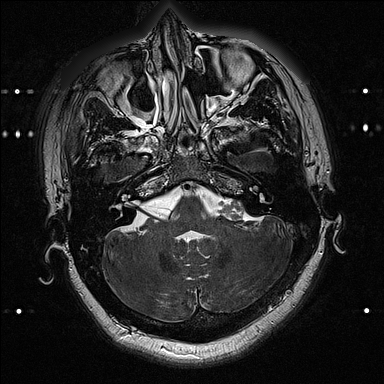
Axial MRI of the head at 1.5 T in a 39-year-old female patient, acquired for Gamma Knife radiosurgery planning. The patient's right is on the left of the image.
Thin-slice T2-weighted TSE, slice 17 of 40 (counted upward, 1.5 mm apart).
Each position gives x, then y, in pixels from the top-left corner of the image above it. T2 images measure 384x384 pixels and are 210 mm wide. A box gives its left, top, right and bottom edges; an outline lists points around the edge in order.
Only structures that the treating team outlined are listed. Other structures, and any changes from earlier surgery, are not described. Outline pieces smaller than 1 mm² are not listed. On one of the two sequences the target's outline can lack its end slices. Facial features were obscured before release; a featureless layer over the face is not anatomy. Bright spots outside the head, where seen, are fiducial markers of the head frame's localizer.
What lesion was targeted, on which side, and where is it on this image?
There is a left-sided vestibular schwannoma, box {"x1": 218, "y1": 199, "x2": 244, "y2": 221}. Longest in-plane diameter 16 mm, perpendicular width 11 mm.
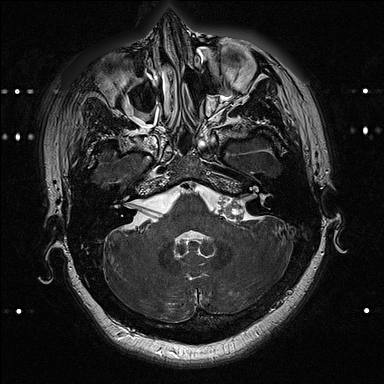
Thin-slice T2-weighted TSE, one slice higher (18/40).
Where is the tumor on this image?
Schwannoma, box {"x1": 218, "y1": 196, "x2": 244, "y2": 221}. Longest in-plane diameter 16 mm, perpendicular width 13 mm.
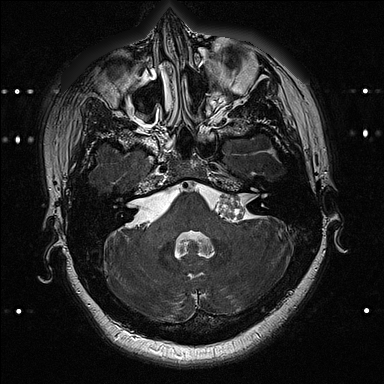
Thin-slice T2-weighted TSE, one slice higher (19/40).
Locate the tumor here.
Schwannoma, box {"x1": 217, "y1": 194, "x2": 245, "y2": 220}. Longest in-plane diameter 16 mm, perpendicular width 14 mm.
These levels pass through the lower part of a left vestibular schwannoma that spans 16 mm from bottom to top.